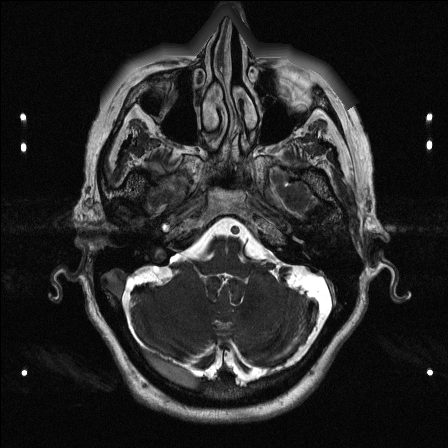
MRI through the posterior fossa, axial plane, 1.5 T. 84-year-old woman; planning study for stereotactic radiosurgery. Anterior is up and the patient's left is on the viewer's right.
High-resolution T2-weighted (CISS), slice 28 of 80 (counted upward, 1.5 mm apart).
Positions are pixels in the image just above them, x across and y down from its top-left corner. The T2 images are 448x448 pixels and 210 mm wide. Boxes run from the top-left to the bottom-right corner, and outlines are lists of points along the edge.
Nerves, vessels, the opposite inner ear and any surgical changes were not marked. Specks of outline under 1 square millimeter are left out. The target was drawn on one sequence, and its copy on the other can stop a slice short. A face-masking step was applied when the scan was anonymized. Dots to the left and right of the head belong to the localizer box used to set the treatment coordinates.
The left cochlea: box [292, 235, 304, 244].
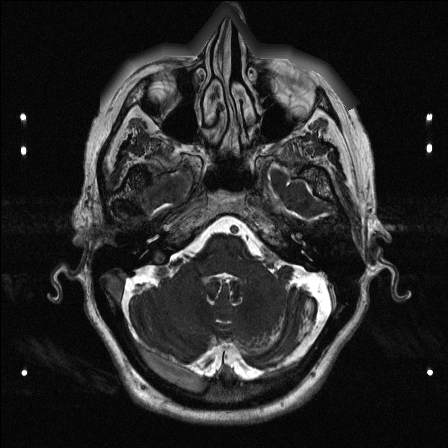
Slice 29 of 80, high-resolution T2-weighted (CISS).
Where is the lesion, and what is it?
Vestibular schwannoma on the left, box [263, 245, 281, 261]. Longest in-plane diameter 9.9 mm, perpendicular width 5.7 mm. Compared with the bright fluid it appears gray.
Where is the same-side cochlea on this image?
The left cochlea: 2 parts, box [291, 233, 299, 243]; box [296, 233, 302, 239].
These levels pass through the lower part of the tumor, which is 10 mm tall in all.
At their closest over all slices, the outlines of the tumor and the cochlea are 3 mm apart.